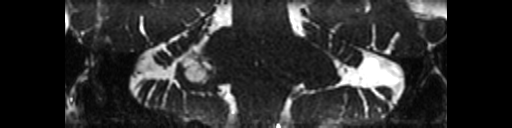
Coronal MRI of the internal auditory canals at 1.5 T in a man, from routine clinical care. The patient's right is on the left of the image. These are multiplanar reformats.
Slice 64 of 75, CISS (0.4 mm spacing, numbered from anterior to posterior).
FINDINGS:
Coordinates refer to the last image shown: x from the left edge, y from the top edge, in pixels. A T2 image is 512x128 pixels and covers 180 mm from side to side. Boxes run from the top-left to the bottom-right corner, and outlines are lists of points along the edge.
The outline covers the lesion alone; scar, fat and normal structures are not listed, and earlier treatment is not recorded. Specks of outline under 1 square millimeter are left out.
Right acoustic neuroma (vestibular schwannoma): box {"left": 176, "top": 51, "right": 221, "bottom": 85}. On this slice it is 16 mm along its longest axis and 12 mm across. Compared with the bright fluid it appears gray.
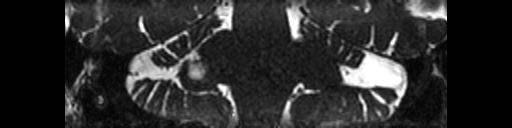
1.2 mm further back: slice 67/75.
Tumor: box {"left": 179, "top": 63, "right": 216, "bottom": 84}. On this slice it is 13 mm along its longest axis and 8.9 mm across.
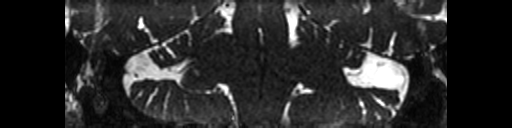
1.2 mm further back: slice 70/75.
Tumor: box {"left": 184, "top": 63, "right": 208, "bottom": 82}. On this slice it is 9.7 mm along its longest axis and 7.5 mm across.
Impression:
These levels pass through the back part of the tumor, which measures 24 mm from front to back in all.